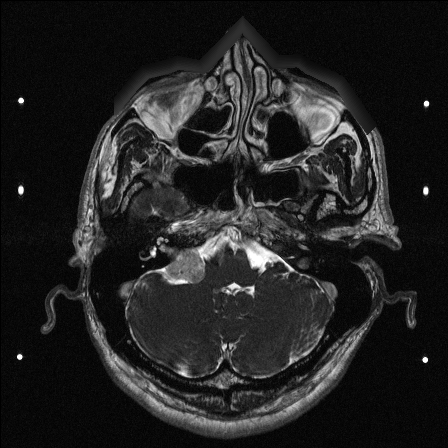
54-year-old male patient. Axial 1.5 T MRI through the skull base and posterior fossa, done to plan Gamma Knife treatment; right side of the patient on the left.
Thin-slice T2-weighted CISS, slice 25 of 80 (counted upward, 1.5 mm apart).
Findings:
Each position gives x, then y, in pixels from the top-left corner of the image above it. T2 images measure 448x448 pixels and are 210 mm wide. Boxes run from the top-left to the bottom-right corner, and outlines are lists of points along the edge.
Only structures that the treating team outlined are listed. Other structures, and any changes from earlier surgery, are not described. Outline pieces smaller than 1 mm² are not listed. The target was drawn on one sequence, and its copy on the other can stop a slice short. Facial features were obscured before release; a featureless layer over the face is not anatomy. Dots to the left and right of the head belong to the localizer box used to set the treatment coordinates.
On the patient's right side there is a vestibular schwannoma (acoustic neuroma): box left=168, top=250, right=205, bottom=283. On this slice it is 18 mm along its longest axis and 16 mm across. It is darker than the cerebrospinal fluid.
Right cochlea: 2 parts, box left=157, top=237, right=164, bottom=244; box left=165, top=239, right=168, bottom=242.
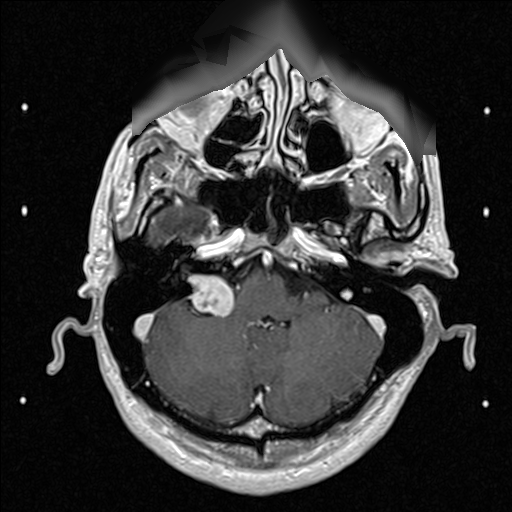
Post-gadolinium T1-weighted image at about the same level (slice 44 of 120).
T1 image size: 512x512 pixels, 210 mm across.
Tumor: box left=188, top=275, right=234, bottom=316. On this slice it is 23 mm along its longest axis and 16 mm across. It enhances and is brighter than brain.
Right cochlea: 2 parts, box left=180, top=264, right=187, bottom=272; box left=188, top=266, right=192, bottom=270.
IMPRESSION:
This level passes through the lower part of the tumor, which is 20 mm tall in all.
The shortest distance from the tumor to the cochlea, over all slices, is 2.3 mm.